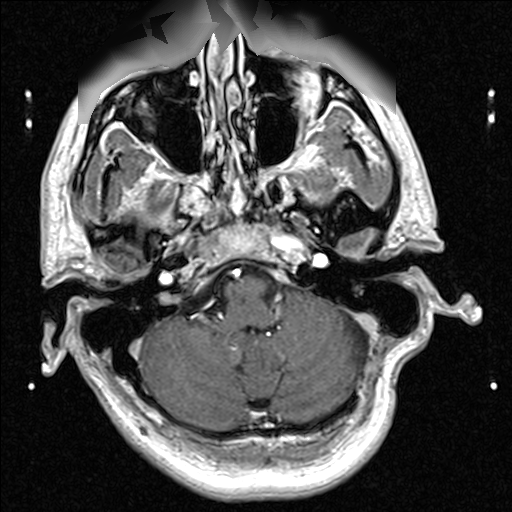
51-year-old male patient. Axial 1.5 T MRI through the skull base and posterior fossa, done to plan Gamma Knife treatment; right side of the patient on the left.
Slice 22 of 120, T1-weighted with contrast (1.5 mm spacing, numbered from below).
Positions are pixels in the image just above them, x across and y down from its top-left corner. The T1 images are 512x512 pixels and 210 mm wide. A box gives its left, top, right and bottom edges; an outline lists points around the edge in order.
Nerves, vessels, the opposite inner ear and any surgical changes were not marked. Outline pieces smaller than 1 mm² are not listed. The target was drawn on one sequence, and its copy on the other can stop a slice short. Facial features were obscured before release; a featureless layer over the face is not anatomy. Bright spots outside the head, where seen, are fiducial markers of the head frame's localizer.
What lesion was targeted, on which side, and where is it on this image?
Left acoustic neuroma (vestibular schwannoma): box left=280, top=273, right=287, bottom=281. Longest in-plane diameter 3.7 mm, perpendicular width 2.5 mm. It enhances and is brighter than brain. This slice clips the lower edge of the tumor.
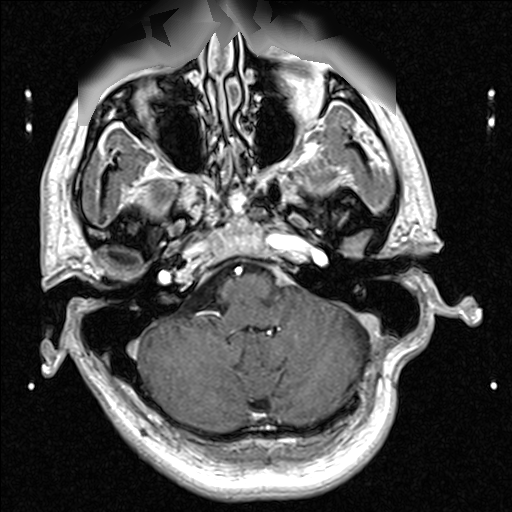
Slice 23 of 120, T1-weighted with contrast.
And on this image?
The tumor on this image: box left=275, top=271, right=289, bottom=285. Longest in-plane diameter 6.8 mm, perpendicular width 3.8 mm. It is bright after contrast.
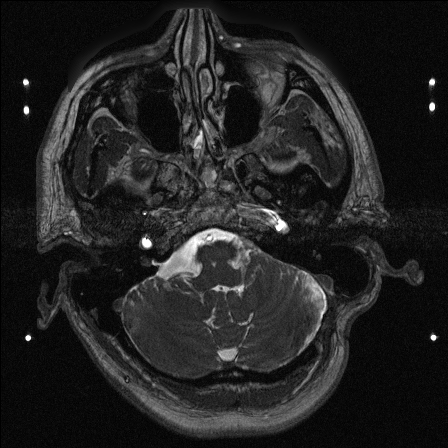
The matching CISS slice (13 of 80).
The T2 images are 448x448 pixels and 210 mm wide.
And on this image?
The tumor on this image: box left=243, top=238, right=253, bottom=248. Longest in-plane diameter 5.9 mm, perpendicular width 3.4 mm.
These levels pass through the lower part of the tumor, which is 26 mm tall in all.